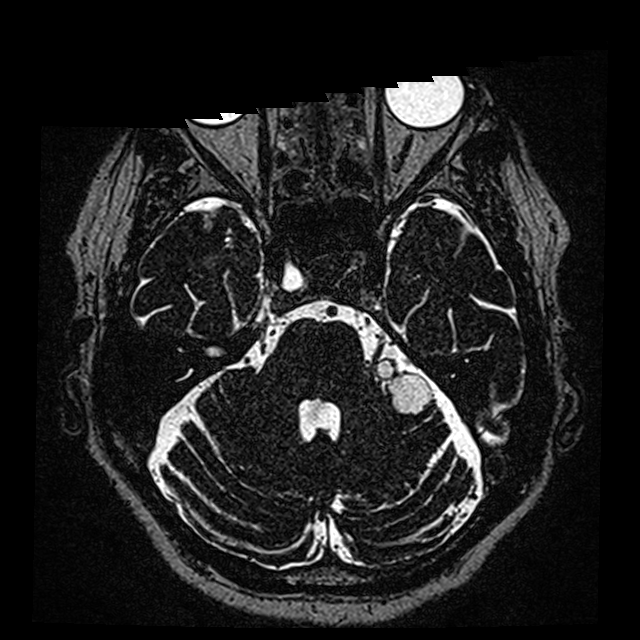
Routine clinical MRI of the inner ear region (axial, 1.5 T), male patient; right side of the patient on the left. The plane is angled, so extents across slices are measured along the stack.
High-resolution T2-weighted (SPACE), slice 48 of 72 (counted upward, 0.6 mm apart).
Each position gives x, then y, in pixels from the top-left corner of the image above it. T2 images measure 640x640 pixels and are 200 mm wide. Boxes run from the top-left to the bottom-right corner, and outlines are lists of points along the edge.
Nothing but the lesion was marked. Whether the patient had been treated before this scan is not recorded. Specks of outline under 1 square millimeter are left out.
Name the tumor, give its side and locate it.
There is a left-sided vestibular schwannoma, box {"x1": 377, "y1": 359, "x2": 433, "y2": 416}. Longest in-plane diameter 22 mm, perpendicular width 14 mm.
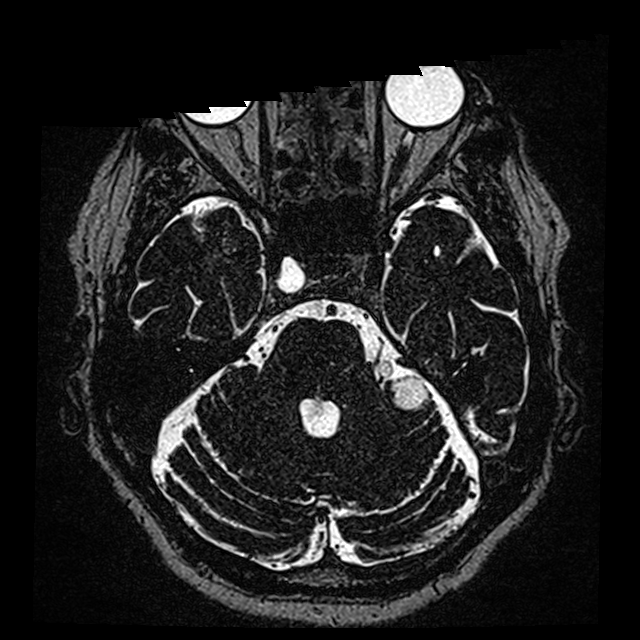
1.2 mm higher: slice 50/72.
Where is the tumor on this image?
Tumor: 2 parts, box {"x1": 386, "y1": 379, "x2": 429, "y2": 411}; box {"x1": 378, "y1": 362, "x2": 392, "y2": 377}.
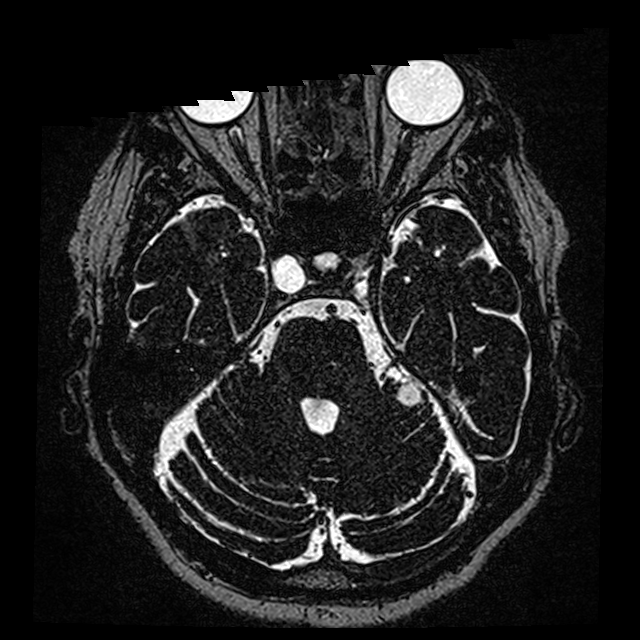
1.2 mm higher: slice 52/72.
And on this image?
Tumor: box {"x1": 396, "y1": 383, "x2": 422, "y2": 407}. Longest in-plane diameter 8.6 mm, perpendicular width 8 mm.
These levels pass through the upper part of the tumor, which is 20 mm tall in all.